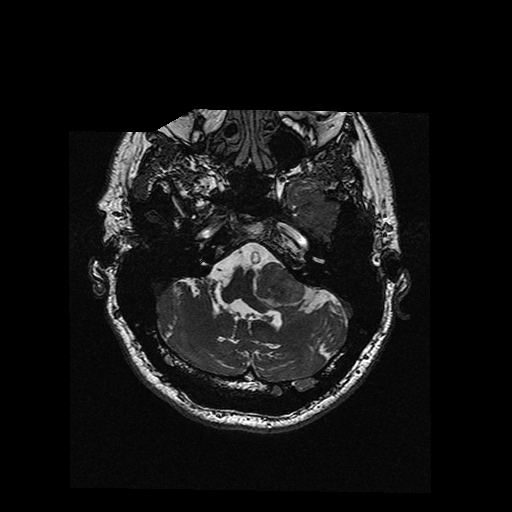
Routine MRI of the internal auditory meatuses and cerebellopontine angles, axial plane, 1.5 T, man. The patient's left is on the viewer's right.
High-resolution T2-weighted (FIESTA), slice 46 of 144 (counted upward, 0.4 mm apart).
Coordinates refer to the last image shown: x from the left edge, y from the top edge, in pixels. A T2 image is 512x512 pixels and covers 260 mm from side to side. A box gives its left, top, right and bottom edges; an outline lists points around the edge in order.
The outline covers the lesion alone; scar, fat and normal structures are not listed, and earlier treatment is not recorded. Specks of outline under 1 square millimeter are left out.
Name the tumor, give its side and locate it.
Left vestibular schwannoma: box left=257, top=262, right=304, bottom=306. Longest in-plane diameter 26 mm, perpendicular width 20 mm. It is darker than the cerebrospinal fluid.
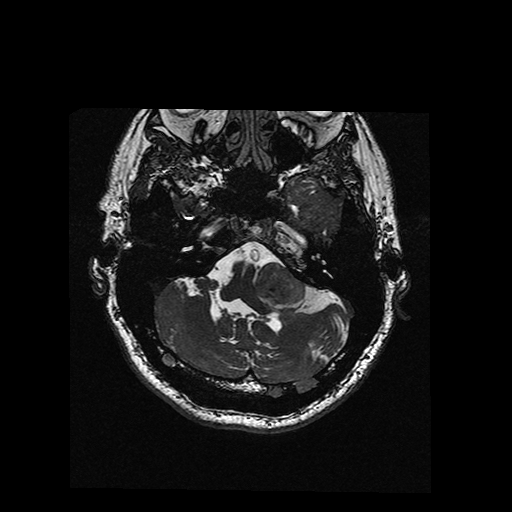
Slice 49 of 144, 1.2 mm higher.
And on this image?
The tumor on this image: box left=255, top=262, right=306, bottom=305. Longest in-plane diameter 27 mm, perpendicular width 22 mm.
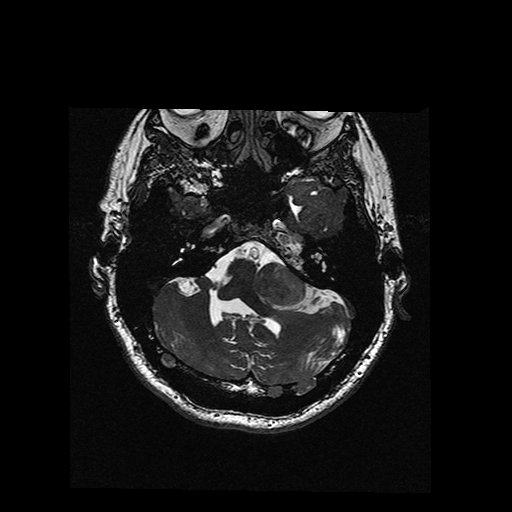
Slice 52 of 144, 1.2 mm higher.
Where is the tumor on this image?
The tumor on this image: box left=254, top=262, right=306, bottom=306. Longest in-plane diameter 27 mm, perpendicular width 22 mm.
These levels pass through the lower part of the tumor, which is 32 mm tall in all.